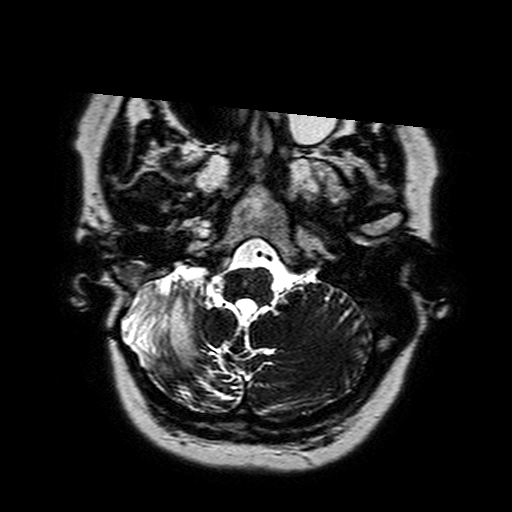
Routine clinical MRI of the inner ear region (axial, 1.5 T), woman; right side of the patient on the left.
Slice 24 of 72, high-resolution T2-weighted (DRIVE) (0.6 mm spacing, numbered from below).
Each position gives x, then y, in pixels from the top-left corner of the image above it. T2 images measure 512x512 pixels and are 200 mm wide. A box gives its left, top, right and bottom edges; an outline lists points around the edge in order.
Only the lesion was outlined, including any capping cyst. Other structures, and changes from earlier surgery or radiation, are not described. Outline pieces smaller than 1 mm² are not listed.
On the patient's right side there is a vestibular schwannoma: box (x1=219 y1=257 x2=230 y2=271). On this slice it is 6.4 mm along its longest axis and 4 mm across.
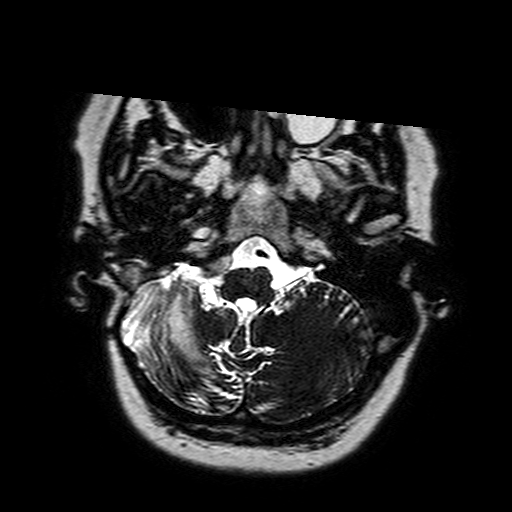
Slice 26 of 72.
Schwannoma, box (x1=206 y1=255 x2=232 y2=277). On this slice it is 13 mm along its longest axis and 8.3 mm across. It is darker than the cerebrospinal fluid.
These levels pass through the lower part of the tumor, which is 20 mm tall in all.